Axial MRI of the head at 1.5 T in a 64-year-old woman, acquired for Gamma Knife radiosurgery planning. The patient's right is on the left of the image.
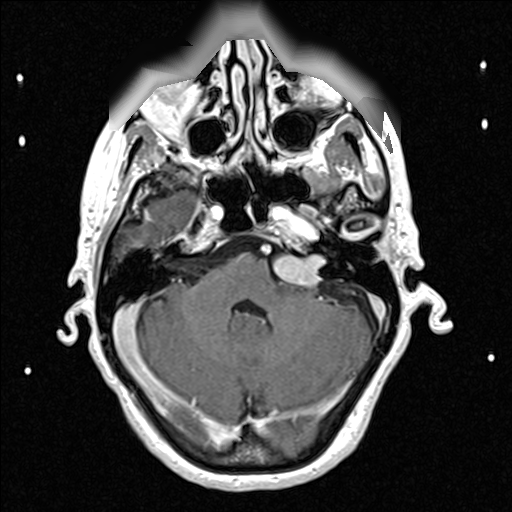
T1-weighted with contrast, slice 39 of 120 (counted upward, 1.5 mm apart).
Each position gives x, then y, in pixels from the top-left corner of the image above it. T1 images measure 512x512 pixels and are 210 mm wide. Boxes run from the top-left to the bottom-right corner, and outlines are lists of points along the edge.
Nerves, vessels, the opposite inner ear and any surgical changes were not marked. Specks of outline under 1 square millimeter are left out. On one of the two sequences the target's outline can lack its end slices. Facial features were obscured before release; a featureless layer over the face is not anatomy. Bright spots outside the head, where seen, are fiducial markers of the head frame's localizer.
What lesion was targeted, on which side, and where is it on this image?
There is a left-sided vestibular schwannoma (acoustic neuroma), outline [275,260], [287,254], [300,258], [313,254], [321,256], [326,260], [326,264], [318,270], [317,275], [319,283], [315,289], [311,289], [289,283], [281,279], [273,269]. On this slice it is 22 mm along its longest axis and 15 mm across. It enhances strongly and fairly evenly.
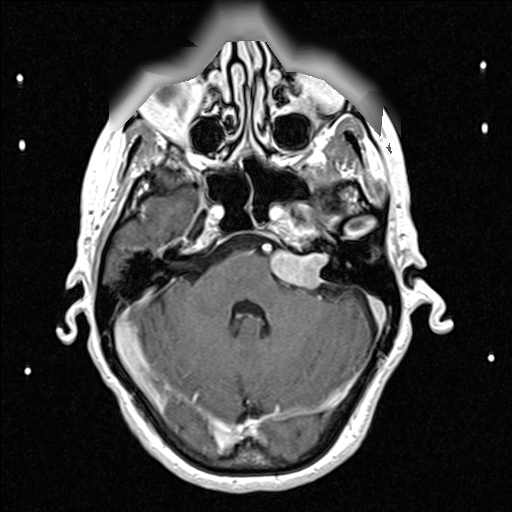
Slice 40 of 120, T1-weighted with contrast.
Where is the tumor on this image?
The tumor on this image: outline [320,285], [315,289], [291,284], [279,278], [272,271], [270,264], [273,254], [275,251], [284,250], [299,257], [314,253], [327,255], [329,259], [320,270], [319,275], [321,281]. On this slice it is 24 mm along its longest axis and 17 mm across. Enhancement is strong and mostly uniform.
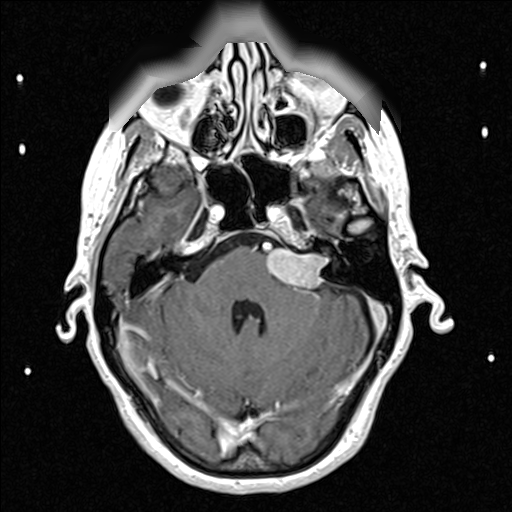
Slice 41 of 120, T1-weighted with contrast.
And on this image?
The tumor on this image: outline [322,283], [316,288], [303,287], [281,280], [269,270], [267,264], [269,255], [274,250], [284,249], [295,255], [316,254], [320,257], [328,257], [329,262], [320,271]. On this slice it is 26 mm along its longest axis and 17 mm across.
These levels pass through the middle part of the tumor, which is 21 mm tall in all.